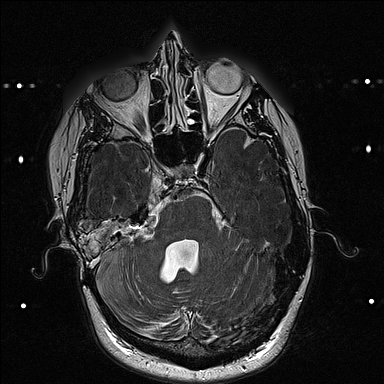
Axial MRI of the head at 1.5 T in a 49-year-old female patient, acquired for Gamma Knife radiosurgery planning. The patient's right is on the left of the image.
Thin-slice T2-weighted TSE, slice 23 of 40 (counted upward, 1.5 mm apart).
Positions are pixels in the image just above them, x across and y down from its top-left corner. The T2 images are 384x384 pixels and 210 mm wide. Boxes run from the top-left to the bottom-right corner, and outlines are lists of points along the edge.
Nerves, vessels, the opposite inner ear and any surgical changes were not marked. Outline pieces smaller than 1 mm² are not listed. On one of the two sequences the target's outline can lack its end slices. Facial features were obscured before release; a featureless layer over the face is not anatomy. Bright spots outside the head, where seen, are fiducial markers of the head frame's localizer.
There is a right-sided vestibular schwannoma, box left=144, top=215, right=157, bottom=235. It measures 12 x 7.3 mm on this slice (longest diameter and the width at right angles to it). Compared with the bright fluid it appears gray.
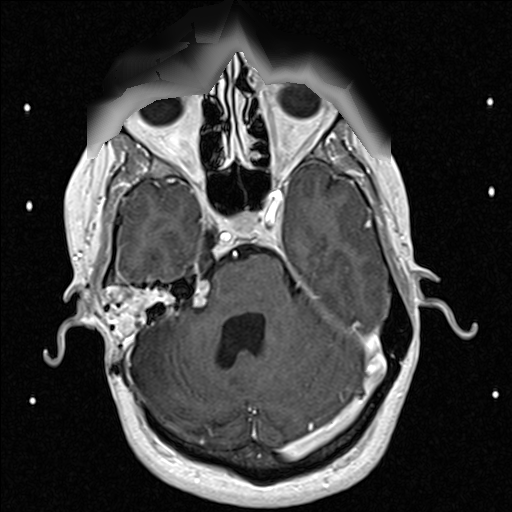
Post-gadolinium T1-weighted image at about the same level (slice 40 of 120).
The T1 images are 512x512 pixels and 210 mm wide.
Tumor: box left=193, top=280, right=210, bottom=307. It measures 12 x 7.4 mm on this slice (longest diameter and the width at right angles to it). Enhancement is strong and mostly uniform.
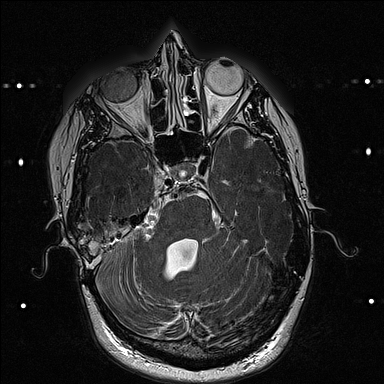
Thin-slice T2-weighted TSE, one slice higher (24/40).
Tumor: box left=146, top=216, right=156, bottom=235. It measures 10 x 6.3 mm on this slice (longest diameter and the width at right angles to it).
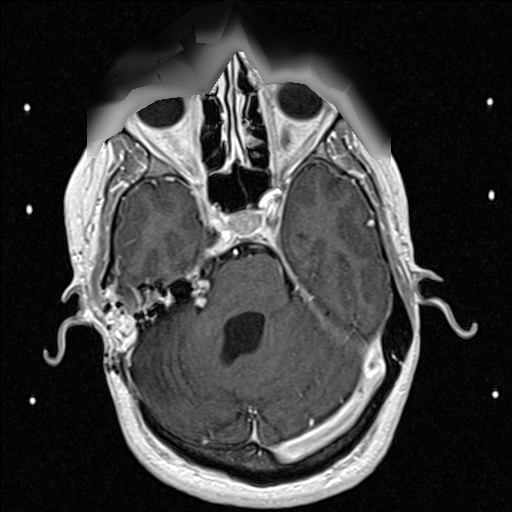
Post-gadolinium T1-weighted image at about the same level (slice 41 of 120).
Tumor: box left=195, top=280, right=209, bottom=307. It measures 11 x 7 mm on this slice (longest diameter and the width at right angles to it). The enhancement is patchy, and part of the lesion stays darker.
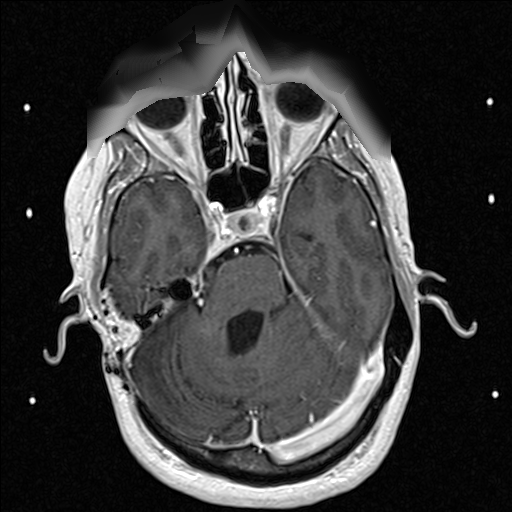
Post-gadolinium T1-weighted, one slice higher (42/120).
Tumor: box left=198, top=299, right=204, bottom=306. It measures 3.3 x 2.8 mm on this slice (longest diameter and the width at right angles to it). It enhances and is brighter than brain. This is the highest slice with a tumor outline.
These levels pass through the upper part of a right vestibular schwannoma that spans 18 mm from bottom to top.